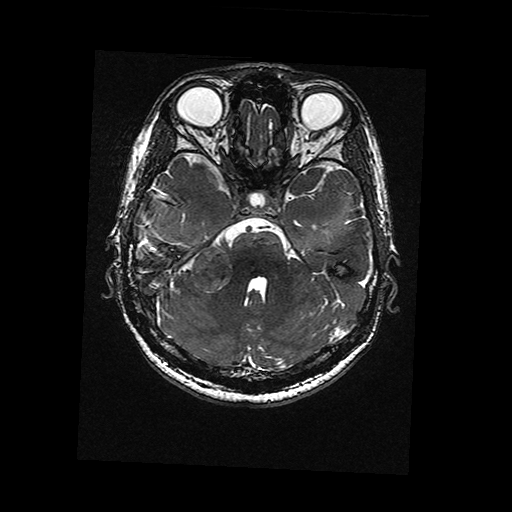
Routine clinical MRI of the inner ear region (axial, 1.5 T), male patient; right side of the patient on the left.
High-resolution T2-weighted (FIESTA) image, slice 110/144 from the bottom; slice spacing 0.4 mm.
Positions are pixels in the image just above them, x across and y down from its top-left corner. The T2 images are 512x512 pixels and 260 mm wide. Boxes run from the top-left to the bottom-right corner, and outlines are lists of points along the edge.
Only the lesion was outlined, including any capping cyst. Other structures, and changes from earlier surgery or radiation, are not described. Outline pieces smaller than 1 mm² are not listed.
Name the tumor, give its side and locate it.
There is a right-sided vestibular schwannoma, box (x1=191 y1=246 x2=233 y2=294). Longest in-plane diameter 25 mm, perpendicular width 22 mm. It is darker than the cerebrospinal fluid.
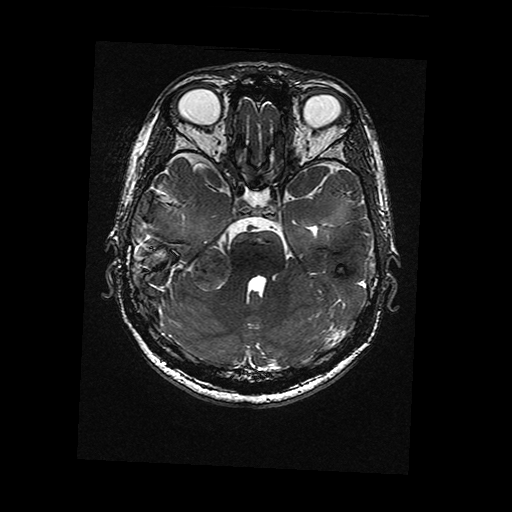
Slice 113 of 144, 1.2 mm higher.
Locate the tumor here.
The tumor on this image: box (x1=191 y1=247 x2=231 y2=292). Longest in-plane diameter 23 mm, perpendicular width 20 mm. Its signal is lower than that of CSF on this sequence.
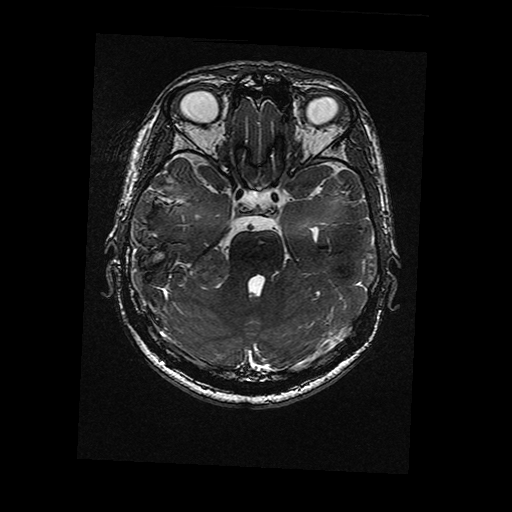
Slice 116 of 144, 1.2 mm higher.
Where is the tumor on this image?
The tumor on this image: box (x1=193 y1=249 x2=229 y2=290). Longest in-plane diameter 22 mm, perpendicular width 18 mm. Compared with the bright fluid it appears gray.
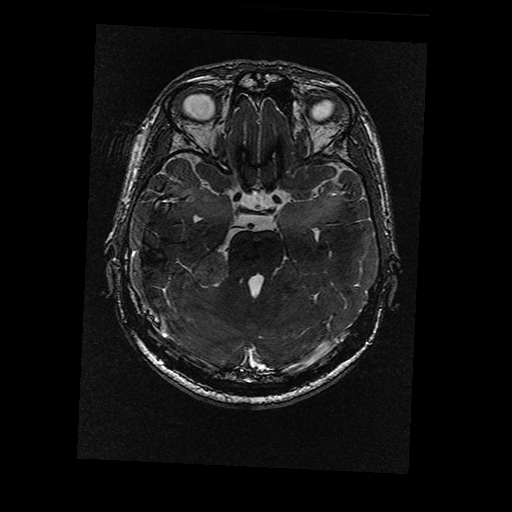
Slice 119 of 144, 1.2 mm higher.
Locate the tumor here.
The tumor on this image: box (x1=194 y1=251 x2=228 y2=289). Longest in-plane diameter 21 mm, perpendicular width 17 mm. Compared with the bright fluid it appears gray.
These levels pass through the upper part of a right vestibular schwannoma that spans 24 mm from bottom to top.